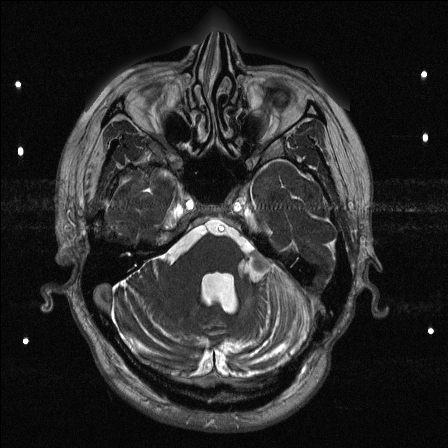
51-year-old woman. Axial 1.5 T MRI through the skull base and posterior fossa, done to plan Gamma Knife treatment; right side of the patient on the left.
Slice 14 of 80, thin-slice T2-weighted CISS (1.5 mm spacing, numbered from below).
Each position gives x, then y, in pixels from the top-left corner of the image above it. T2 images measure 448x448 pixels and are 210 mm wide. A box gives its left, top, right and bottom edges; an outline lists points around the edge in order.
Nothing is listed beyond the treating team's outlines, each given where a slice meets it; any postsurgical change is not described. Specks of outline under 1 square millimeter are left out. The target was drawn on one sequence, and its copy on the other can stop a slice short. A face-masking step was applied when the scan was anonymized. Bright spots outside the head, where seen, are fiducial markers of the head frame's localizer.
Vestibular schwannoma on the left, box (x1=250 y1=251 x2=271 y2=272). Longest in-plane diameter 11 mm, perpendicular width 8.2 mm. It is darker than the cerebrospinal fluid.
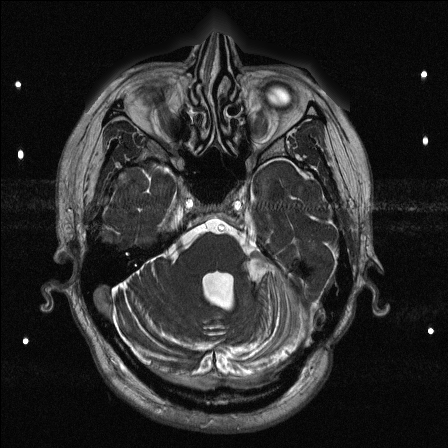
Thin-slice T2-weighted CISS, one slice higher (15/80).
Schwannoma, box (x1=250 y1=251 x2=268 y2=267). Longest in-plane diameter 9 mm, perpendicular width 6.9 mm. Its signal is lower than that of CSF on this sequence.
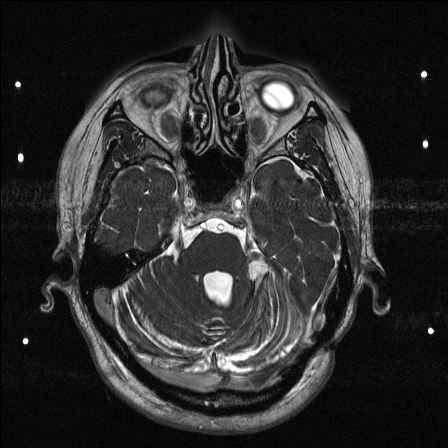
Thin-slice T2-weighted CISS, one slice higher (16/80).
Schwannoma, box (x1=251 y1=253 x2=262 y2=261). Longest in-plane diameter 5.1 mm, perpendicular width 3.5 mm.
These levels pass through the upper part of the tumor, which is 15 mm tall in all.